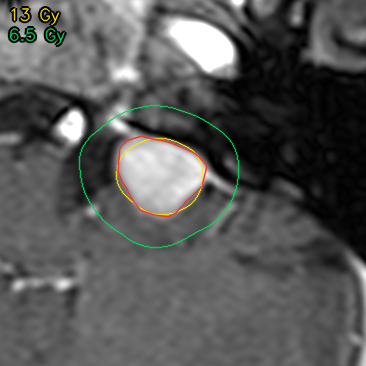
Close-up axial MR images (50 mm field) with the lines of a single-session Gamma Knife plan; 56-year-old female patient, patient's left on the viewer's right.
Lower level, contrast-enhanced T1-weighted.
FINDINGS:
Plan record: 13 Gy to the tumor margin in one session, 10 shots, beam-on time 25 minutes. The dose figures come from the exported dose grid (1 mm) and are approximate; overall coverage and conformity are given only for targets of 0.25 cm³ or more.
A left vestibular schwannoma (acoustic neuroma) is outlined in red. The prescription dose of 13 Gy is drawn in yellow and the 6.5 Gy isodose in green. The prescription line covers about 94% of the target on this slice.
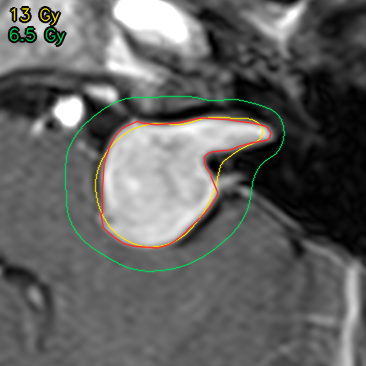
Contrast-enhanced T1-weighted, largest cross-section of the target.
The prescription line covers about 96% of the target on this slice.
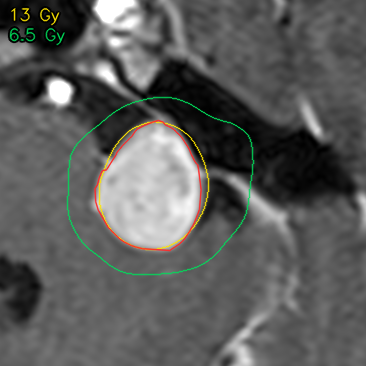
Upper level, contrast-enhanced T1-weighted.
The prescription line covers about 98% of the target on this slice.
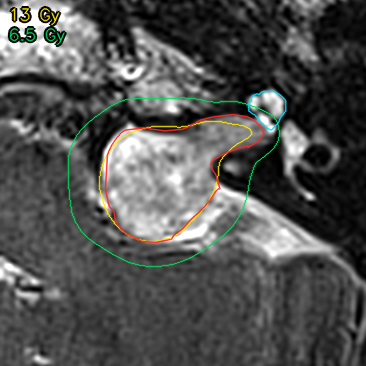
Cochlear level, thin-slice T2-weighted TSE.
The cyan line outlines the left cochlea. The prescription line covers about 93% of the target on this slice. The 6.5 Gy line crosses the cochlea on this slice.
Impression:
Target 2.6 cm³; prescription isodose volume 2.7 cm³; coverage ~96%; selectivity ~0.91; Paddick conformity index ~0.87; gradient index ~2.7; maximum dose ~26 Gy (prescription at the 50% isodose).
Over all its slices, the cochlea receives a mean dose of about 5.5 Gy and a maximum of about 10.2 Gy.